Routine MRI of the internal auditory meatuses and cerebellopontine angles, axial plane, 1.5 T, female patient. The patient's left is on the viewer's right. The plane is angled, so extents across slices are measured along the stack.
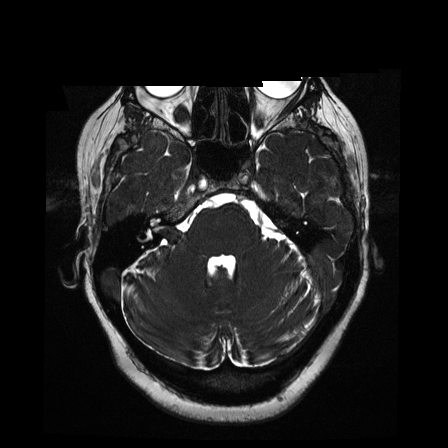
Heavily T2-weighted 3D CISS, slice 17 of 80 (counted upward, 1.5 mm apart).
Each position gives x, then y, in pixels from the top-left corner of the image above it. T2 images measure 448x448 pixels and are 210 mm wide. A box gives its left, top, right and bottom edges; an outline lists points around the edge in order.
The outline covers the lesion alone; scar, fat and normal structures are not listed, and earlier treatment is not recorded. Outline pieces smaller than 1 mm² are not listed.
On the patient's right side there is a vestibular schwannoma (acoustic neuroma): box {"left": 159, "top": 226, "right": 182, "bottom": 245}. It measures 11 x 9 mm on this slice (longest diameter and the width at right angles to it). Compared with the bright fluid it appears gray.
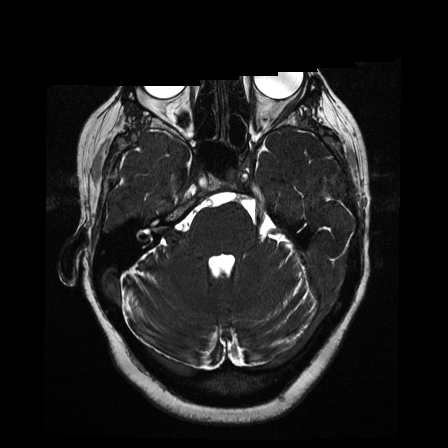
1.5 mm higher: slice 18/80.
Tumor: box {"left": 156, "top": 227, "right": 183, "bottom": 244}. It measures 13 x 7.9 mm on this slice (longest diameter and the width at right angles to it).
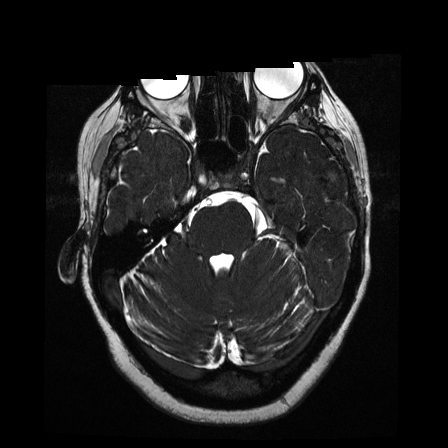
1.5 mm higher: slice 19/80.
Tumor: box {"left": 166, "top": 232, "right": 181, "bottom": 245}. It measures 7.9 x 5.6 mm on this slice (longest diameter and the width at right angles to it). Its signal is lower than that of CSF on this sequence.
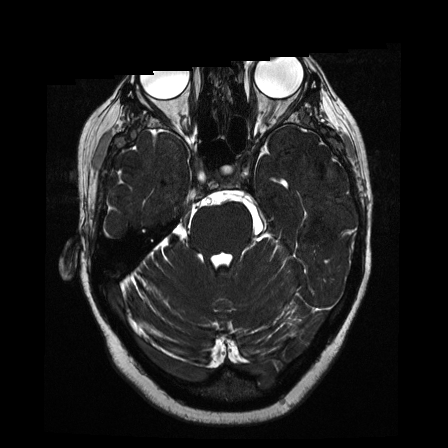
1.5 mm higher: slice 20/80.
Tumor: box {"left": 170, "top": 235, "right": 179, "bottom": 245}. It measures 5.6 x 4.3 mm on this slice (longest diameter and the width at right angles to it). This slice clips the upper edge of the tumor.
Right vestibular schwannoma (acoustic neuroma), 13 x 7.9 mm at its widest on T2, 9 mm craniocaudally; volume 0.35 cm³.